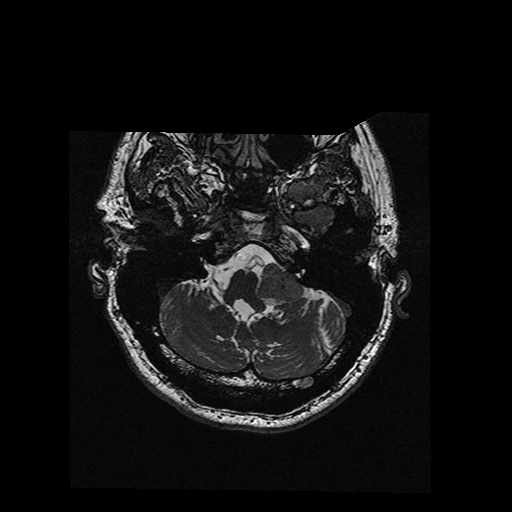
Routine MRI of the internal auditory meatuses and cerebellopontine angles, axial plane, 1.5 T, man. The patient's left is on the viewer's right.
Heavily T2-weighted 3D FIESTA image, slice 41/144 from the bottom; slice spacing 0.4 mm.
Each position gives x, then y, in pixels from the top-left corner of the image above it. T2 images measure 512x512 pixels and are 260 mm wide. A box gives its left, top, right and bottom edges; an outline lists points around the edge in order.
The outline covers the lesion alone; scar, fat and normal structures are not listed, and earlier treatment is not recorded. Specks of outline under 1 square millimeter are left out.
Vestibular schwannoma on the left, outline (264, 266), (261, 275), (261, 283), (258, 288), (258, 295), (266, 304), (274, 305), (293, 303), (302, 296), (302, 287), (298, 283), (296, 277), (285, 273), (275, 264). On this slice it is 24 mm along its longest axis and 20 mm across. It is darker than the cerebrospinal fluid.
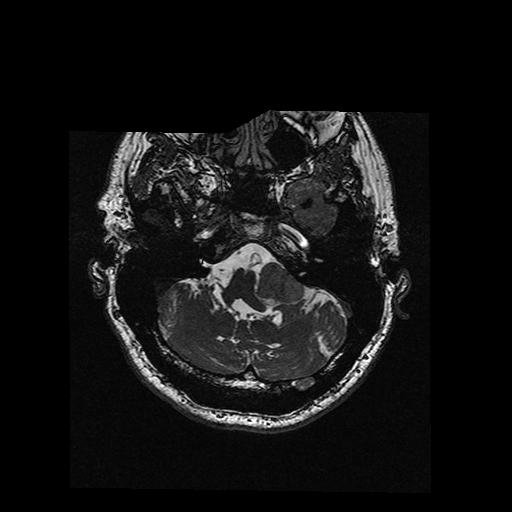
Slice 44 of 144.
Schwannoma, outline (266, 264), (260, 273), (259, 288), (257, 288), (258, 295), (267, 299), (267, 305), (269, 306), (290, 305), (299, 301), (303, 297), (304, 287), (278, 264), (274, 262). On this slice it is 25 mm along its longest axis and 20 mm across.
These levels pass through the lower part of a left vestibular schwannoma that spans 32 mm from bottom to top.